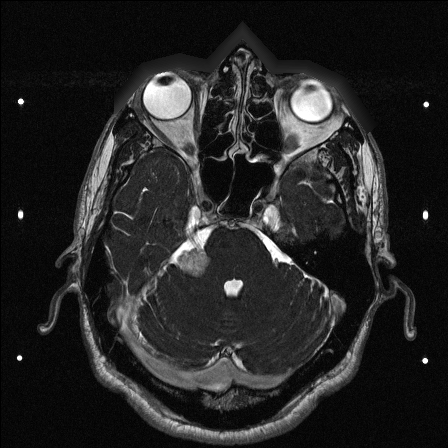
Axial MRI of the head at 1.5 T in a 54-year-old male patient, acquired for Gamma Knife radiosurgery planning. The patient's right is on the left of the image.
Heavily T2-weighted 3D CISS, slice 32 of 80 (counted upward, 1.5 mm apart).
Findings:
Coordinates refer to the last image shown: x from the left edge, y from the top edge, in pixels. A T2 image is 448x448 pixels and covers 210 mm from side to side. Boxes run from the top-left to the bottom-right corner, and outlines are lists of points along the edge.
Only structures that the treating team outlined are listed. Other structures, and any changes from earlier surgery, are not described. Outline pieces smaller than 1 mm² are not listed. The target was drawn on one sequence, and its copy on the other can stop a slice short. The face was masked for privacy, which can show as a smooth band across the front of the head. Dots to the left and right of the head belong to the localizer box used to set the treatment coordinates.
There is a right-sided vestibular schwannoma, box {"left": 178, "top": 249, "right": 209, "bottom": 276}. It measures 15 x 13 mm on this slice (longest diameter and the width at right angles to it). Its signal is lower than that of CSF on this sequence.
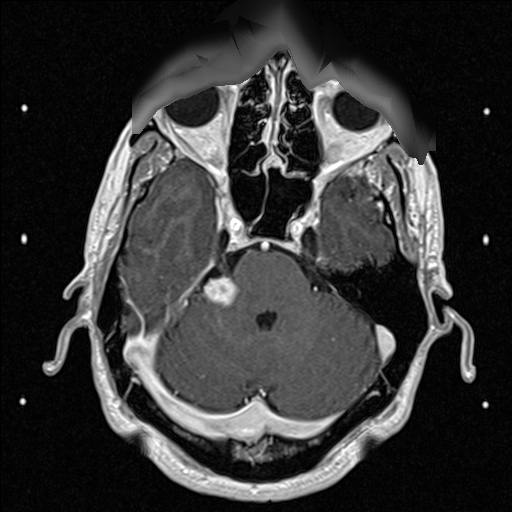
The matching post-gadolinium T1-weighted slice (51 of 120).
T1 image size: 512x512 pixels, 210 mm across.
Schwannoma, box {"left": 204, "top": 277, "right": 238, "bottom": 306}. It measures 14 x 12 mm on this slice (longest diameter and the width at right angles to it). It enhances strongly and fairly evenly.
Impression:
This level passes through the upper part of the tumor, which is 20 mm tall in all.